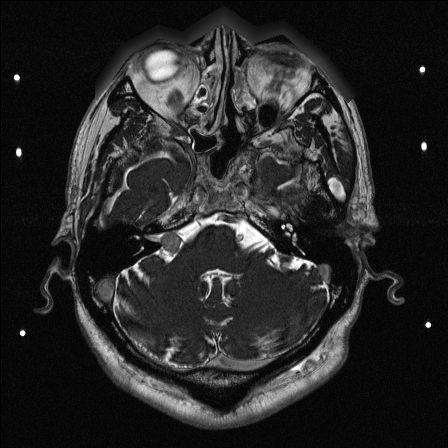
Stereotactic planning MRI (1.5 T), axial, 58-year-old man. Standard radiological display.
Slice 28 of 80, heavily T2-weighted 3D CISS (1.5 mm spacing, numbered from below).
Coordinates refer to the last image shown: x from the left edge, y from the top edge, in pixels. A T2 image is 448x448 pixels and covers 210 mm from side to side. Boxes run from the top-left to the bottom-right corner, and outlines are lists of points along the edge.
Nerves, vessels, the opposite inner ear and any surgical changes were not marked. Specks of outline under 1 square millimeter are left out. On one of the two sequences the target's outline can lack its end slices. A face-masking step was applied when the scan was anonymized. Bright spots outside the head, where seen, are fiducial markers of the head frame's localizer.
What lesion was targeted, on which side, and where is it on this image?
Vestibular schwannoma on the right, box (x1=160 y1=232 x2=181 y2=256). On this slice it is 12 mm along its longest axis and 9.7 mm across. It is darker than the cerebrospinal fluid.
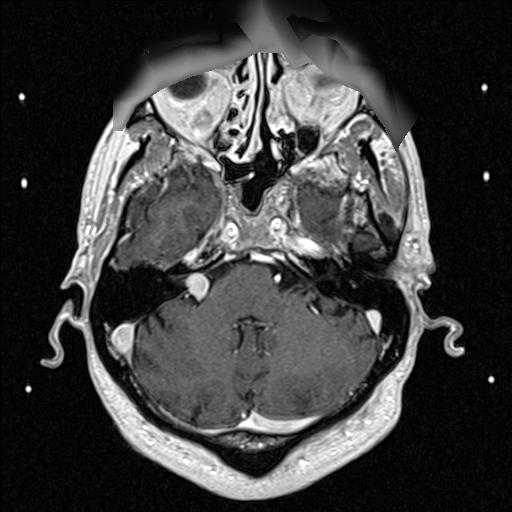
The matching T1-weighted with contrast slice (35 of 120).
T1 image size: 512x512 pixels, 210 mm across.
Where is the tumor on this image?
Schwannoma, box (x1=185 y1=273 x2=209 y2=301). On this slice it is 12 mm along its longest axis and 9.7 mm across. It enhances strongly and fairly evenly.
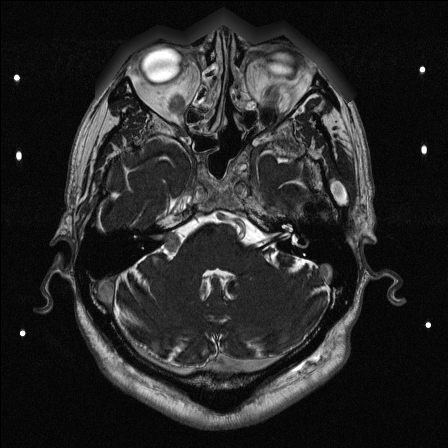
Heavily T2-weighted 3D CISS, one slice higher (29/80).
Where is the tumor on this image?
Schwannoma, box (x1=164 y1=232 x2=181 y2=254). On this slice it is 10 mm along its longest axis and 8.3 mm across.
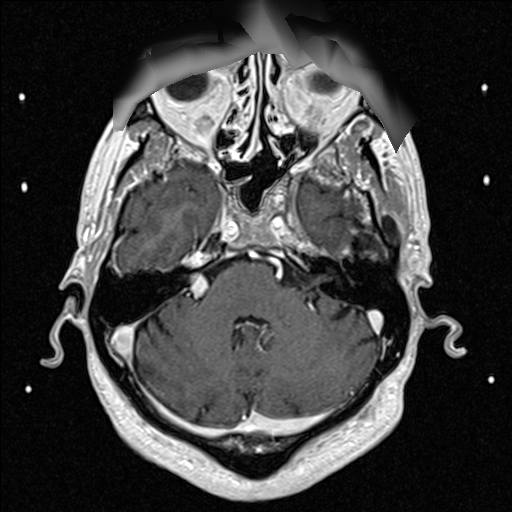
The matching T1-weighted with contrast slice (36 of 120).
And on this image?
Schwannoma, box (x1=190 y1=273 x2=209 y2=299). On this slice it is 11 mm along its longest axis and 7.7 mm across. The lesion enhances.
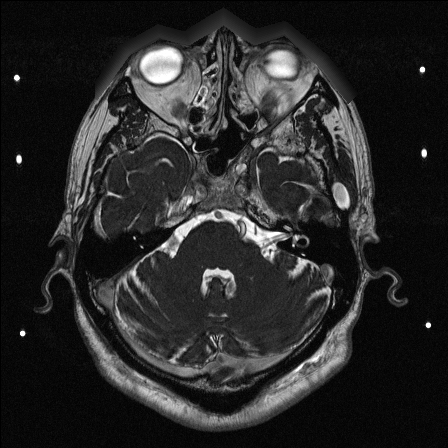
Heavily T2-weighted 3D CISS, one slice higher (30/80).
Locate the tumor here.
Schwannoma, box (x1=168 y1=234 x2=178 y2=249). On this slice it is 6.9 mm along its longest axis and 4.7 mm across.
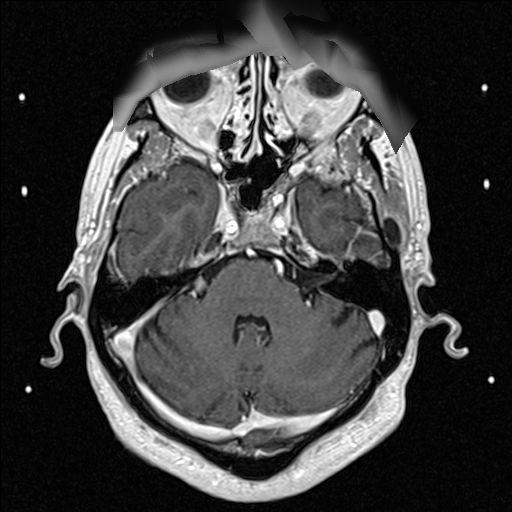
The matching T1-weighted with contrast slice (37 of 120).
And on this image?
Schwannoma, box (x1=196 y1=277 x2=205 y2=291). On this slice it is 5.8 mm along its longest axis and 3.8 mm across. It is bright after contrast. This is the highest slice with a tumor outline.
Right vestibular schwannoma, 12 x 9.7 mm at its widest on T1, 9 mm craniocaudally; volume 0.41 cm³.